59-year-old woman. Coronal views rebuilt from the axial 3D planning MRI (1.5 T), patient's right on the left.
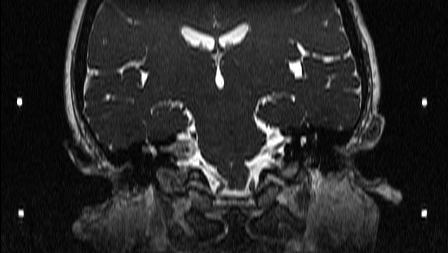
CISS, coronal plane 1 of 3, front to back.
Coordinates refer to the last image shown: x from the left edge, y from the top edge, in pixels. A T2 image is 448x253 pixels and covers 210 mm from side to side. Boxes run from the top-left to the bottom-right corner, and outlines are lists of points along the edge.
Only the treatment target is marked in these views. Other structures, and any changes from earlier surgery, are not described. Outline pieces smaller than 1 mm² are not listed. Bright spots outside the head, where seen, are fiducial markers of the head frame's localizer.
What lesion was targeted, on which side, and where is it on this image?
There is a right-sided vestibular schwannoma, box (x1=163 y1=139 x2=198 y2=160). It measures 16 mm from side to side and 9.8 mm from top to bottom in this plane. It is darker than the cerebrospinal fluid.
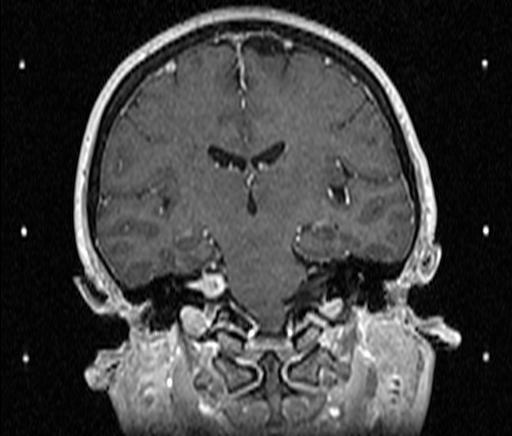
Contrast-enhanced T1-weighted, same coronal plane.
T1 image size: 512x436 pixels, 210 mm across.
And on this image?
Tumor: box (x1=188 y1=273 x2=227 y2=298). It measures 16 mm from side to side and 10 mm from top to bottom in this plane. The lesion enhances.
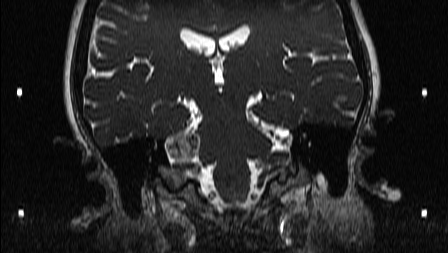
CISS, coronal plane 2 of 3, front to back.
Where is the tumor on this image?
Tumor: box (x1=165 y1=132 x2=201 y2=164). It measures 17 mm from side to side and 15 mm from top to bottom in this plane. Its signal is lower than that of CSF on this sequence.
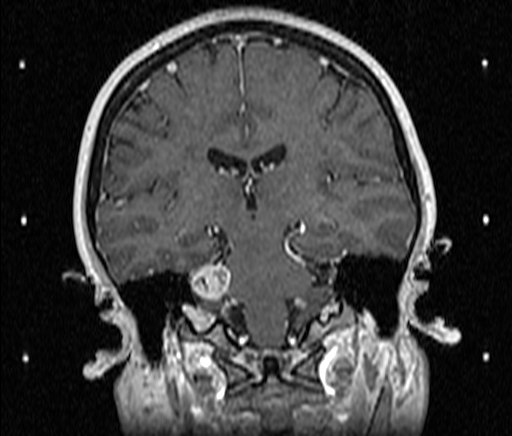
Contrast-enhanced T1-weighted, same coronal plane.
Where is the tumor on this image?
Tumor: box (x1=190 y1=266 x2=231 y2=302). It measures 17 mm from side to side and 15 mm from top to bottom in this plane. It enhances unevenly, with darker areas inside.
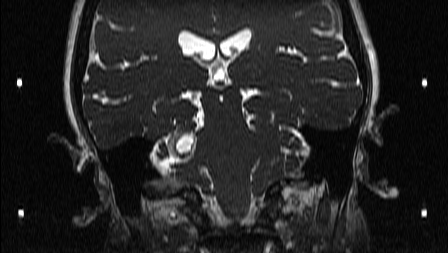
CISS, coronal plane 3 of 3, front to back.
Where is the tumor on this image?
Tumor: box (x1=168 y1=131 x2=197 y2=160). It measures 14 mm from side to side and 14 mm from top to bottom in this plane.
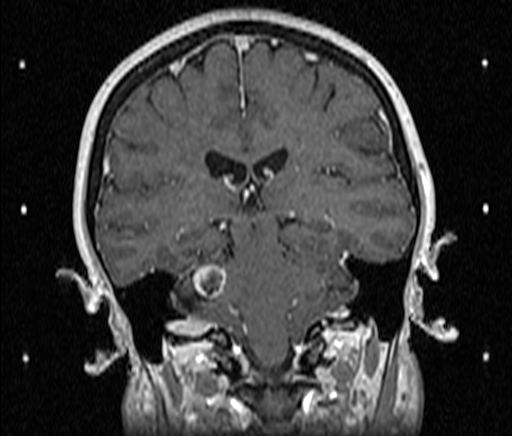
Contrast-enhanced T1-weighted, same coronal plane.
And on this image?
Tumor: box (x1=193 y1=265 x2=227 y2=298). It measures 14 mm from side to side and 14 mm from top to bottom in this plane. A large part of the lesion stays dark after contrast.
Overall extent on T1: 19 mm transverse, 18 mm anteroposterior, 16 mm craniocaudal. Volume 2.2 cm³.